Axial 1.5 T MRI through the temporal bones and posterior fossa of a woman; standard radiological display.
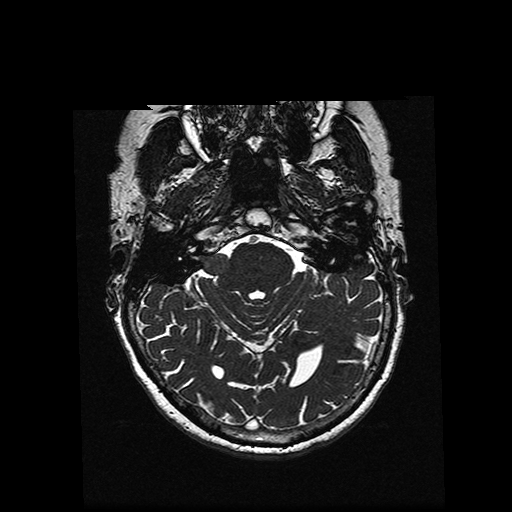
FIESTA, slice 81 of 144 (counted upward, 0.4 mm apart).
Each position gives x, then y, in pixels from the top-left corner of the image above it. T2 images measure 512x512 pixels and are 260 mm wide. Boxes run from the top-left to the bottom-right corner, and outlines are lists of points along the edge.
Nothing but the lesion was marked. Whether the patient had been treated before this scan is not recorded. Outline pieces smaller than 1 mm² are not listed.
Right vestibular schwannoma (acoustic neuroma): box {"left": 198, "top": 254, "right": 231, "bottom": 276}. On this slice it is 18 mm along its longest axis and 12 mm across. It is darker than the cerebrospinal fluid.
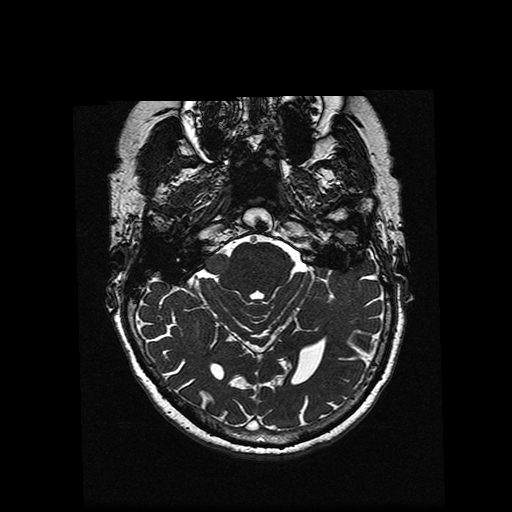
Slice 84 of 144, 1.2 mm higher.
Tumor: box {"left": 205, "top": 254, "right": 230, "bottom": 275}. On this slice it is 13 mm along its longest axis and 11 mm across. It is darker than the cerebrospinal fluid.
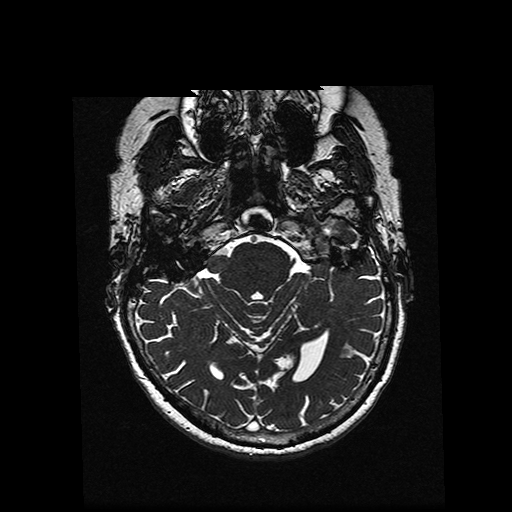
Slice 87 of 144, 1.2 mm higher.
Tumor: box {"left": 208, "top": 255, "right": 230, "bottom": 274}. On this slice it is 12 mm along its longest axis and 10 mm across.
These levels pass through the upper part of a right vestibular schwannoma (acoustic neuroma) that spans 14 mm from bottom to top.